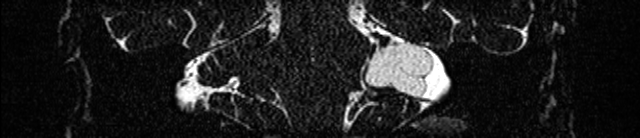
Routine clinical MRI of the inner ear region (coronal, 1.5 T), male patient; right side of the patient on the left. These are multiplanar reformats.
Thin-slice T2-weighted, slice 65 of 100 (counted from the front, 0.4 mm apart).
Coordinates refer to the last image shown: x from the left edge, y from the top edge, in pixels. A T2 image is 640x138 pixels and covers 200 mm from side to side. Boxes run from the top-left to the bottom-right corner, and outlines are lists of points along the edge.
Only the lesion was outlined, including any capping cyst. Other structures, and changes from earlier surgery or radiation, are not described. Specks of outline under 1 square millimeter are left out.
Left vestibular schwannoma: box {"x1": 363, "y1": 44, "x2": 433, "y2": 97}. On this slice it is 23 mm along its longest axis and 19 mm across.
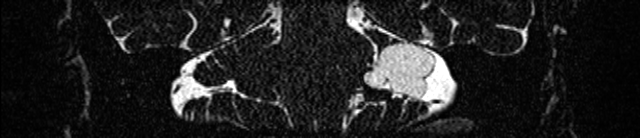
Slice 68 of 100, 1.2 mm further back.
The tumor on this image: box {"x1": 365, "y1": 43, "x2": 435, "y2": 98}. On this slice it is 23 mm along its longest axis and 19 mm across.
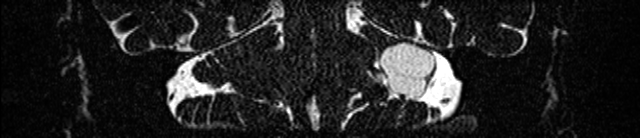
Slice 71 of 100, 1.2 mm further back.
The tumor on this image: box {"x1": 370, "y1": 43, "x2": 436, "y2": 98}. On this slice it is 22 mm along its longest axis and 18 mm across.
These levels pass through the back part of a left vestibular schwannoma that spans 29 mm from front to back.